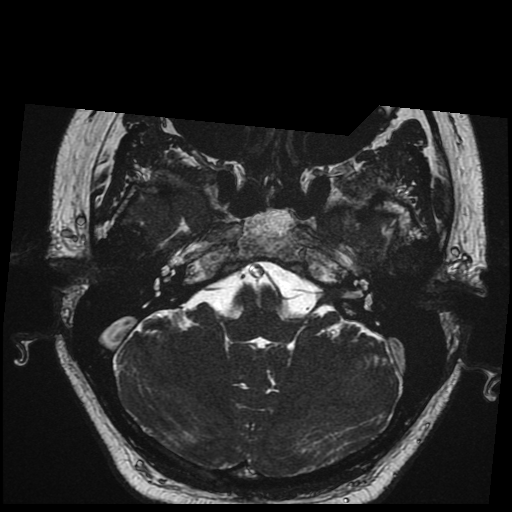
Routine clinical MRI of the inner ear region (axial, 1.5 T), female patient; right side of the patient on the left.
FIESTA, slice 29 of 64 (counted upward, 0.5 mm apart).
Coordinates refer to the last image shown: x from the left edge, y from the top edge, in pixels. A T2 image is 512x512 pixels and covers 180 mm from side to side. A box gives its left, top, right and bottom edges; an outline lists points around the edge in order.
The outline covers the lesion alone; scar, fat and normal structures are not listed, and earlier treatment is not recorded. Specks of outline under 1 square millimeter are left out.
Left vestibular schwannoma: outline (x=346, y=289), (x=345, y=288), (x=325, y=289), (x=324, y=296), (x=321, y=298), (x=321, y=301), (x=322, y=302), (x=335, y=301), (x=335, y=300), (x=339, y=299), (x=340, y=297), (x=342, y=297), (x=346, y=293). Longest in-plane diameter 9.7 mm, perpendicular width 5.3 mm. Compared with the bright fluid it appears gray.
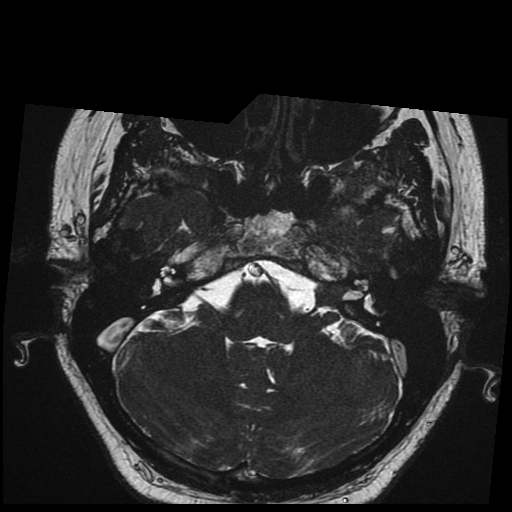
Slice 31 of 64.
Tumor: outline (x=319, y=285), (x=315, y=289), (x=315, y=295), (x=314, y=295), (x=316, y=305), (x=318, y=307), (x=327, y=307), (x=329, y=309), (x=336, y=309), (x=340, y=304), (x=340, y=302), (x=342, y=301), (x=342, y=298), (x=344, y=297), (x=344, y=295), (x=349, y=292), (x=349, y=288), (x=345, y=288), (x=338, y=284). Longest in-plane diameter 13 mm, perpendicular width 10 mm.
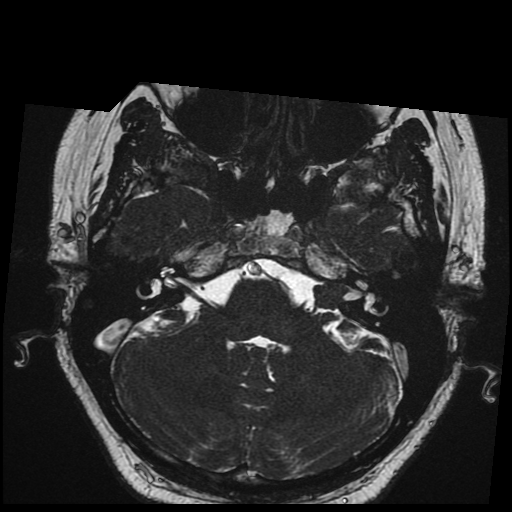
Slice 33 of 64.
Tumor: outline (x=314, y=285), (x=313, y=287), (x=314, y=301), (x=318, y=307), (x=331, y=310), (x=338, y=309), (x=341, y=305), (x=346, y=303), (x=345, y=297), (x=351, y=292), (x=350, y=288), (x=338, y=283), (x=326, y=282), (x=323, y=285). Longest in-plane diameter 14 mm, perpendicular width 11 mm.
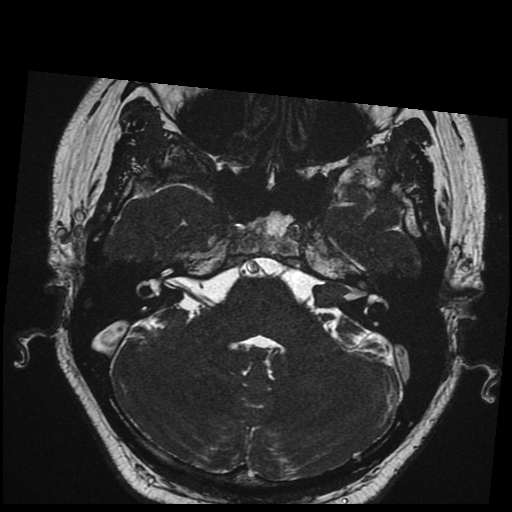
Slice 35 of 64.
Tumor: outline (x=312, y=288), (x=312, y=294), (x=315, y=306), (x=321, y=308), (x=330, y=308), (x=342, y=305), (x=346, y=302), (x=345, y=296), (x=349, y=292), (x=349, y=289), (x=345, y=286), (x=334, y=282), (x=317, y=284). Longest in-plane diameter 13 mm, perpendicular width 10 mm. Compared with the bright fluid it appears gray.
These levels pass through the middle part of the tumor, which is 6 mm tall in all.